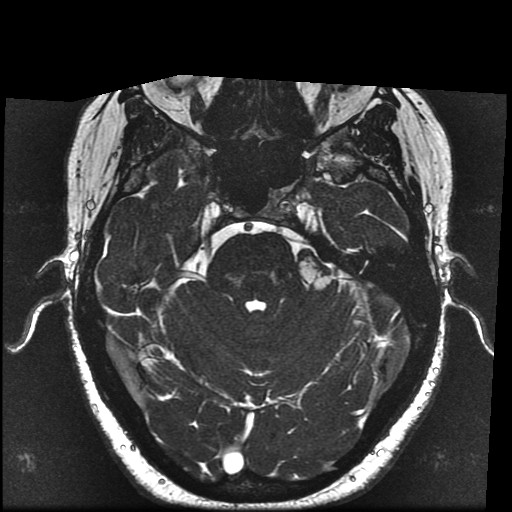
Routine MRI of the internal auditory meatuses and cerebellopontine angles, axial plane, 1.5 T, female patient. The patient's left is on the viewer's right.
Heavily T2-weighted 3D FIESTA image, slice 41/64 from the bottom; slice spacing 0.5 mm.
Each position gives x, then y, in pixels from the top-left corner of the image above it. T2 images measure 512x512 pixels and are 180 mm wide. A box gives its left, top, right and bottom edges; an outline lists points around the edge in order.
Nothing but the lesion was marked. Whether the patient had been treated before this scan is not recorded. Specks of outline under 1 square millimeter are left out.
Left vestibular schwannoma: box [297, 248, 331, 293]. On this slice it is 17 mm along its longest axis and 11 mm across.
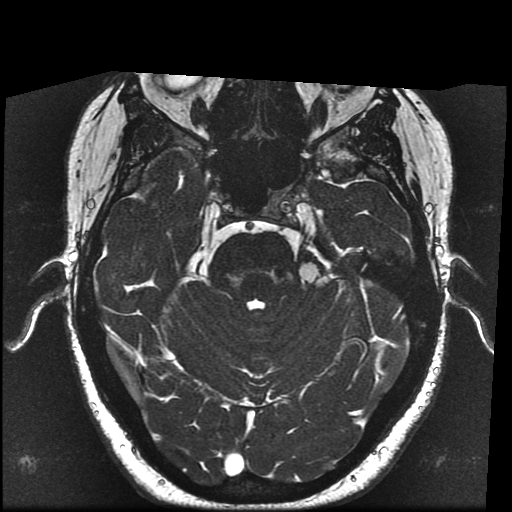
Slice 43 of 64.
The tumor on this image: box [298, 250, 328, 287]. On this slice it is 15 mm along its longest axis and 10 mm across.
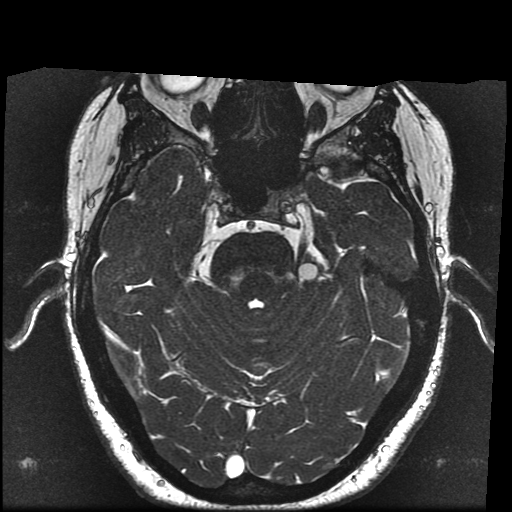
Slice 45 of 64.
The tumor on this image: box [298, 256, 324, 282]. On this slice it is 9.6 mm along its longest axis and 9.6 mm across.
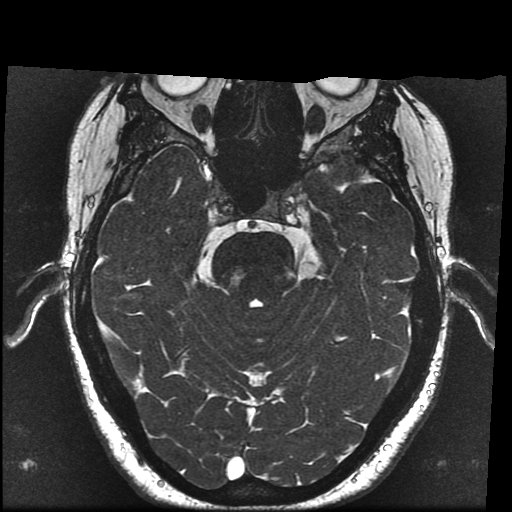
Slice 47 of 64.
The tumor on this image: box [300, 262, 317, 279]. On this slice it is 6.9 mm along its longest axis and 6.4 mm across.
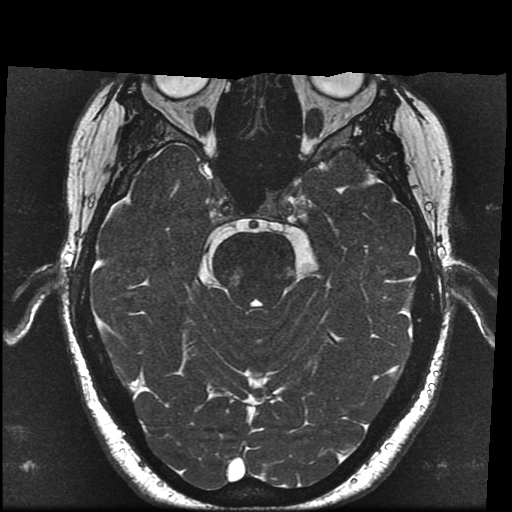
Slice 49 of 64.
The tumor on this image: box [299, 262, 315, 275]. On this slice it is 6.1 mm along its longest axis and 5.1 mm across.
These levels pass through the upper part of a left vestibular schwannoma that spans 22 mm from bottom to top.